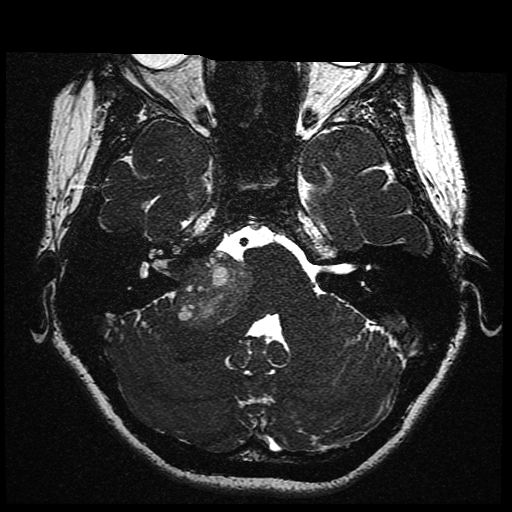
Axial 1.5 T MRI through the temporal bones and posterior fossa of a woman; standard radiological display.
Slice 53 of 96, heavily T2-weighted 3D FIESTA (0.4 mm spacing, numbered from below).
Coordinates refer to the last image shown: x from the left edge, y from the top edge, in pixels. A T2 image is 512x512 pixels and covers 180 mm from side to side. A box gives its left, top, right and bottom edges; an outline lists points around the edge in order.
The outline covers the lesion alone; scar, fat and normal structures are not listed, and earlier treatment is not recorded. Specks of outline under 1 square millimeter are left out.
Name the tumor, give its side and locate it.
Vestibular schwannoma on the right, outline (251 267), (226 253), (168 261), (168 273), (180 281), (176 302), (178 320), (197 329), (216 328), (229 322), (247 303), (252 284). Longest in-plane diameter 32 mm, perpendicular width 30 mm. Its signal is lower than that of CSF on this sequence.
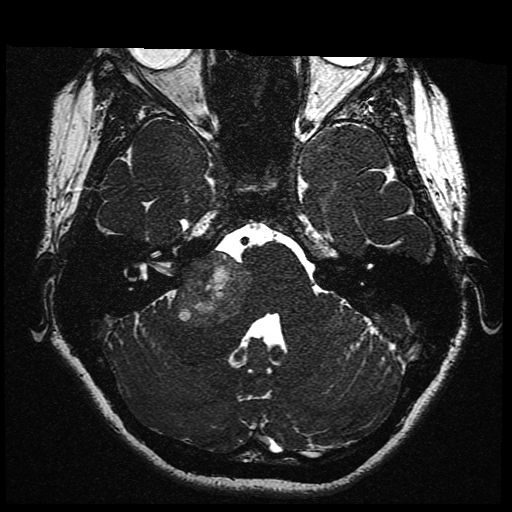
Slice 56 of 96, 1.2 mm higher.
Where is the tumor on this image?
Tumor: outline (249 269), (224 251), (211 251), (192 261), (171 264), (173 275), (182 283), (173 300), (176 318), (187 325), (211 327), (237 315), (247 303), (251 285). Longest in-plane diameter 31 mm, perpendicular width 27 mm. Its signal is lower than that of CSF on this sequence.
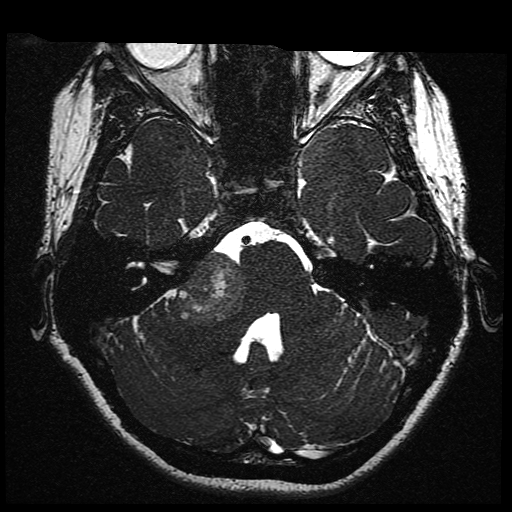
Slice 59 of 96, 1.2 mm higher.
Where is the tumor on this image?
Tumor: outline (225 253), (207 253), (200 262), (180 262), (180 271), (190 277), (178 290), (182 320), (196 325), (212 325), (243 309), (245 274). Longest in-plane diameter 28 mm, perpendicular width 28 mm.
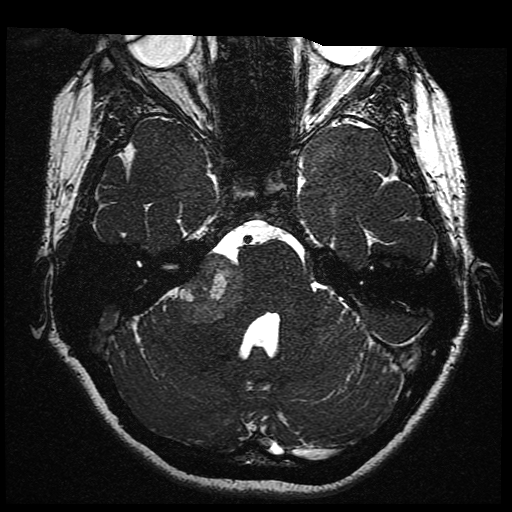
Slice 62 of 96, 1.2 mm higher.
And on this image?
Tumor: outline (227 256), (209 254), (202 258), (194 276), (179 290), (178 314), (186 323), (216 323), (235 312), (242 303), (243 273). Longest in-plane diameter 28 mm, perpendicular width 22 mm. It is darker than the cerebrospinal fluid.
These levels pass through the middle part of the tumor, which is 33 mm tall in all.